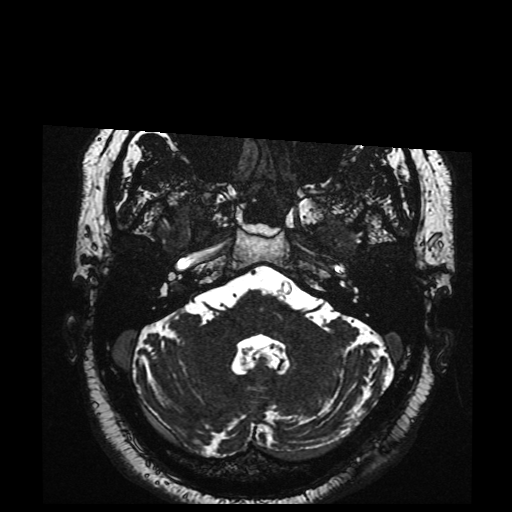
Routine clinical MRI of the inner ear region (axial, 1.5 T), male patient; right side of the patient on the left.
FIESTA, slice 44 of 108 (counted upward, 0.4 mm apart).
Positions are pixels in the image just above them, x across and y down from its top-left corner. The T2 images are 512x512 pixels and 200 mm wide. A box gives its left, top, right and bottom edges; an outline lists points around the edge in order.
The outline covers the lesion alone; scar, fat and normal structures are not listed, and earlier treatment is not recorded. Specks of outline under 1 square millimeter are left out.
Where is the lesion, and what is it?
Vestibular schwannoma (acoustic neuroma) on the right, box {"left": 173, "top": 283, "right": 183, "bottom": 291}. On this slice it is 4.3 mm along its longest axis and 3.9 mm across.
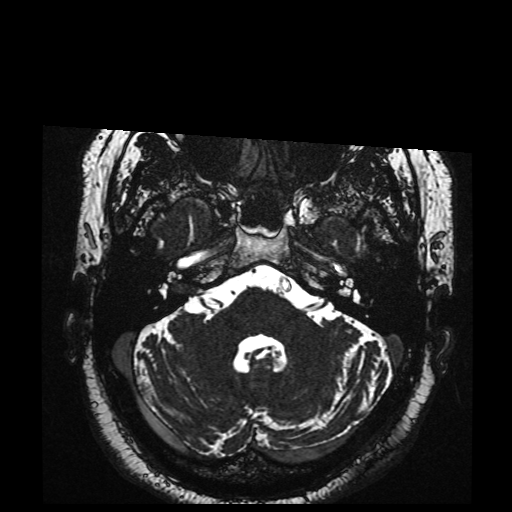
Slice 47 of 108.
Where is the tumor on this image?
Tumor: box {"left": 171, "top": 283, "right": 198, "bottom": 294}. On this slice it is 11 mm along its longest axis and 4.8 mm across. It is darker than the cerebrospinal fluid.
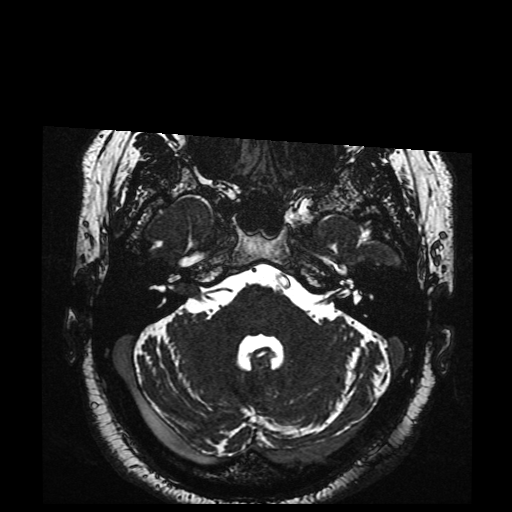
Slice 50 of 108.
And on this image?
Tumor: box {"left": 174, "top": 283, "right": 198, "bottom": 297}. On this slice it is 9.5 mm along its longest axis and 5.2 mm across.
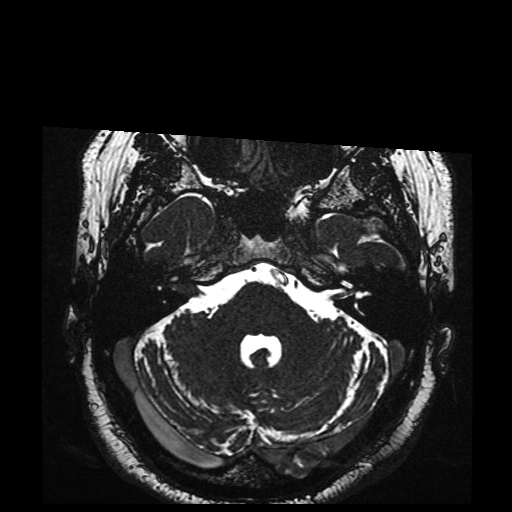
Slice 53 of 108.
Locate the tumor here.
Tumor: box {"left": 177, "top": 284, "right": 199, "bottom": 296}. On this slice it is 9.1 mm along its longest axis and 5.6 mm across.
These levels pass through most of the tumor, which is 5.2 mm tall in all.